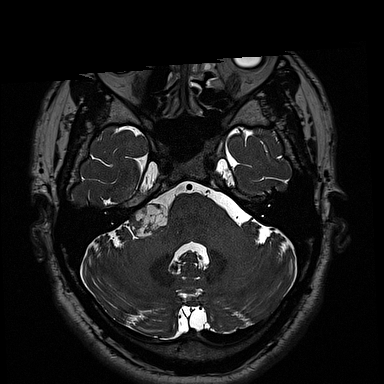
Axial 3 T MRI through the temporal bones and posterior fossa of a male patient; standard radiological display.
Heavily T2-weighted, slice 36 of 60 (counted upward, 0.5 mm apart).
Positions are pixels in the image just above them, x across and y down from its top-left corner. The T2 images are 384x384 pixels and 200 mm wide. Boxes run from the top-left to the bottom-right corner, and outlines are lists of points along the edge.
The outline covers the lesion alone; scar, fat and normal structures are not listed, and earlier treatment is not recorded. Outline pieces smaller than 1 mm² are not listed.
Right vestibular schwannoma: outline (164 205), (146 204), (132 214), (129 219), (129 226), (136 237), (139 239), (147 239), (166 228), (168 222), (168 212). On this slice it is 22 mm along its longest axis and 18 mm across. Compared with the bright fluid it appears gray.
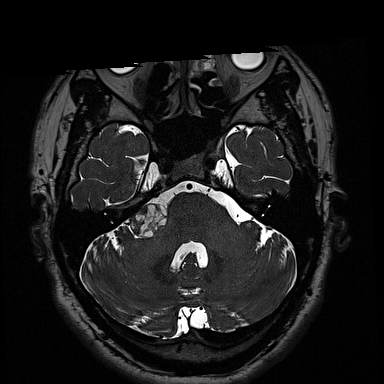
Slice 38 of 60.
The tumor on this image: outline (165 205), (147 204), (141 207), (141 209), (131 216), (130 226), (137 237), (141 239), (155 238), (163 232), (163 230), (166 228), (168 215). On this slice it is 22 mm along its longest axis and 18 mm across.
These levels pass through the middle part of the tumor, which is 20 mm tall in all.